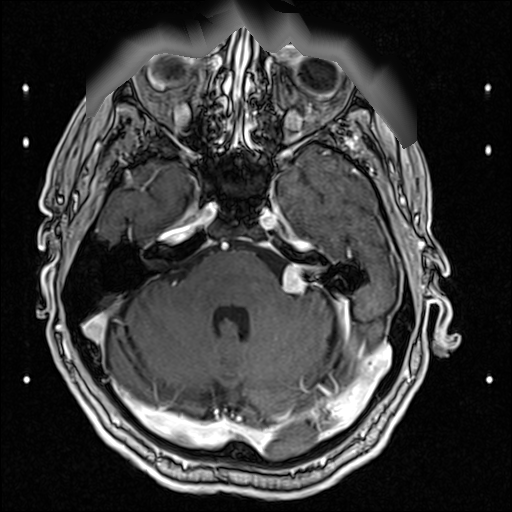
Stereotactic planning MRI (3 T), axial, 83-year-old male patient. Standard radiological display.
Slice 39 of 120, T1-weighted with contrast (1.5 mm spacing, numbered from below).
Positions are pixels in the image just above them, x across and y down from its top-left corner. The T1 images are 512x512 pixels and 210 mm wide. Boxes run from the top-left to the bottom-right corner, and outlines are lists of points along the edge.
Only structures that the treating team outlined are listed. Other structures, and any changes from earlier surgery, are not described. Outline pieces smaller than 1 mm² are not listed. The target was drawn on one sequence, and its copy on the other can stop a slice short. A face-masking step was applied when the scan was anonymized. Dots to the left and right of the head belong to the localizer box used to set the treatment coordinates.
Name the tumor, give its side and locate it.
On the patient's left side there is an acoustic neuroma (vestibular schwannoma): box {"x1": 283, "y1": 264, "x2": 322, "y2": 294}. Longest in-plane diameter 18 mm, perpendicular width 12 mm. It enhances and is brighter than brain.
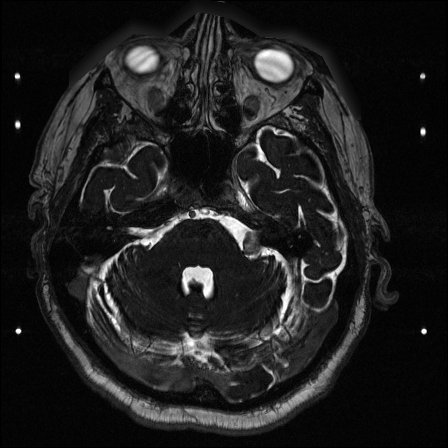
Nearly the same level, thin-slice T2-weighted CISS, slice 32/80.
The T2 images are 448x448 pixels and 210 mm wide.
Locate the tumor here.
The tumor on this image: box {"x1": 243, "y1": 232, "x2": 271, "y2": 256}. Longest in-plane diameter 14 mm, perpendicular width 10 mm. It is darker than the cerebrospinal fluid.
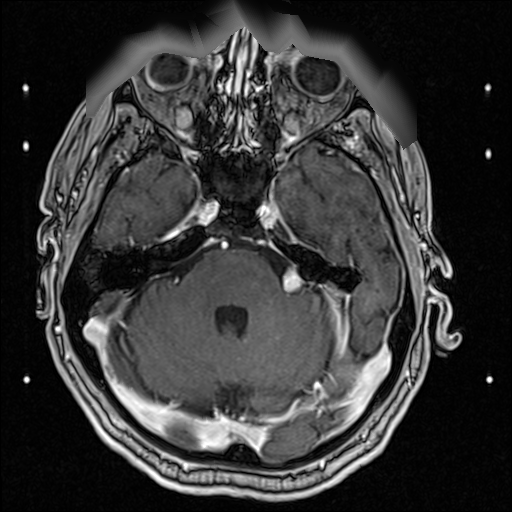
Next slice up, T1-weighted with contrast (40 of 120).
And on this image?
The tumor on this image: box {"x1": 283, "y1": 268, "x2": 302, "y2": 292}. Longest in-plane diameter 10 mm, perpendicular width 8.1 mm. Enhancement is strong and mostly uniform.
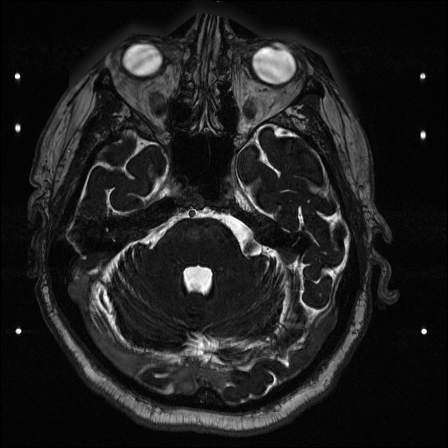
Nearly the same level, thin-slice T2-weighted CISS, slice 33/80.
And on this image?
The tumor on this image: box {"x1": 244, "y1": 237, "x2": 257, "y2": 253}. Longest in-plane diameter 7.8 mm, perpendicular width 6.2 mm.
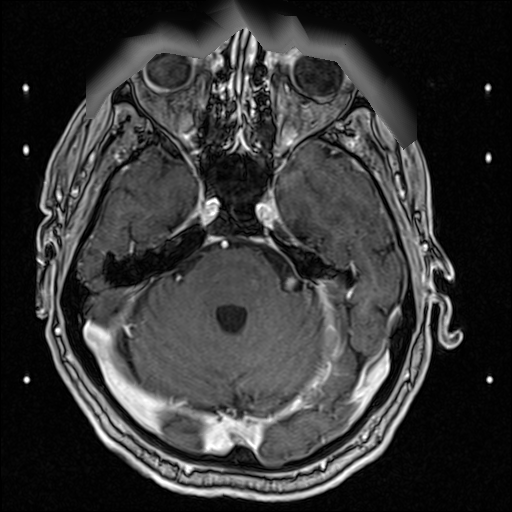
Next slice up, T1-weighted with contrast (41 of 120).
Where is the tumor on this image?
The tumor on this image: box {"x1": 287, "y1": 278, "x2": 295, "y2": 288}. Longest in-plane diameter 4 mm, perpendicular width 2.9 mm. The lesion enhances. This slice clips the upper edge of the tumor.
These levels pass through the upper part of a left acoustic neuroma (vestibular schwannoma) that spans 10 mm from bottom to top.